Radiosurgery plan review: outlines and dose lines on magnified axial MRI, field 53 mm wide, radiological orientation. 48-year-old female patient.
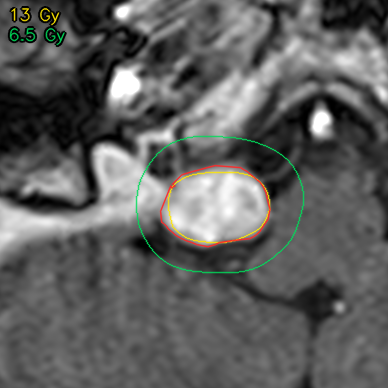
Lower level, post-gadolinium T1-weighted.
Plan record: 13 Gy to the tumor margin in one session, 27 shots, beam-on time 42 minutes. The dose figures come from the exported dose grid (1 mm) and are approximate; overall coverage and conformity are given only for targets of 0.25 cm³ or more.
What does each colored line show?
A right vestibular schwannoma (acoustic neuroma) is outlined in red. The prescription dose of 13 Gy is drawn in yellow and the 6.5 Gy isodose in green. The prescription line covers about 88% of the target on this slice.
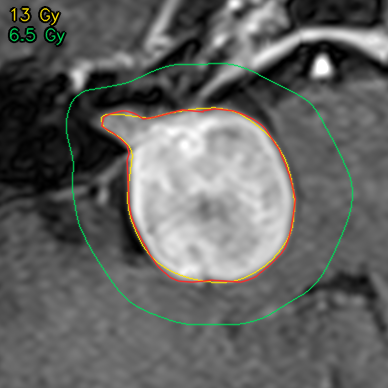
Level of the largest cross-section, post-gadolinium T1-weighted.
The prescription line covers about 98% of the target on this slice.
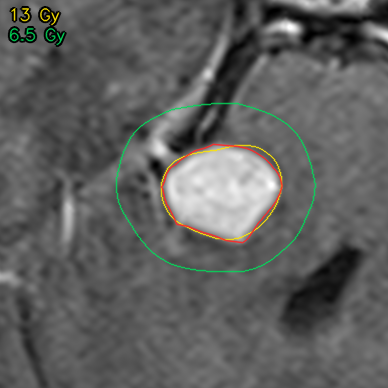
Upper level, post-gadolinium T1-weighted.
The prescription line covers about 98% of the target on this slice.
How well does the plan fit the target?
Target 7.3 cm³; prescription isodose volume 7.4 cm³; coverage ~96%; selectivity ~0.95; Paddick conformity index ~0.91; gradient index ~2.8; maximum dose ~25 Gy (prescription at the 52% isodose).